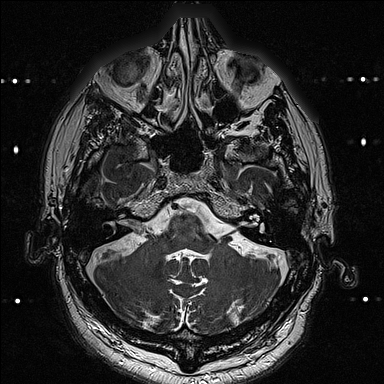
Axial MRI of the head at 1.5 T in a 68-year-old male patient, acquired for Gamma Knife radiosurgery planning. The patient's right is on the left of the image.
Slice 24 of 40, T2-weighted 3D turbo spin-echo (1.5 mm spacing, numbered from below).
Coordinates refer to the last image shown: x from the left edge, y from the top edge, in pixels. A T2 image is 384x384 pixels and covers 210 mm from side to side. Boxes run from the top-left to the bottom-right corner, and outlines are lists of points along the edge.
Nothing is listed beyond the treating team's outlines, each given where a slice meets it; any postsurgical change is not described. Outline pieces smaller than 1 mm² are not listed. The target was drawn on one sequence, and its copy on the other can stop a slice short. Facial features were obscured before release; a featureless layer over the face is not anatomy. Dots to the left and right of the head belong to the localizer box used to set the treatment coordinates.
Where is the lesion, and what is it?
There is a right-sided acoustic neuroma (vestibular schwannoma), box left=120, top=218, right=145, bottom=235. Longest in-plane diameter 14 mm, perpendicular width 7.3 mm. It is darker than the cerebrospinal fluid.
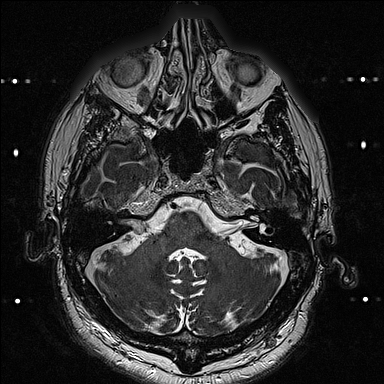
T2-weighted 3D turbo spin-echo, one slice higher (25/40).
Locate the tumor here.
The tumor on this image: box left=125, top=218, right=145, bottom=234. Longest in-plane diameter 12 mm, perpendicular width 7.6 mm.
These levels pass through the middle part of the tumor, which is 10 mm tall in all.